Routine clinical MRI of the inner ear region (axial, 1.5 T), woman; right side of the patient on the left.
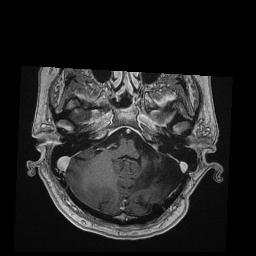
Contrast-enhanced T1-weighted image, slice 29/108 from the bottom; slice spacing 1.5 mm.
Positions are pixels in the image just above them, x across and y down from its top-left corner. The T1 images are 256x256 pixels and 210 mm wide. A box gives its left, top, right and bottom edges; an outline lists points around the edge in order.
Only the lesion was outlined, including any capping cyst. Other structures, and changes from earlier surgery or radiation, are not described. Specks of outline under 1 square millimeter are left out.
Acoustic neuroma (vestibular schwannoma) on the left, box (x1=153 y1=144 x2=160 y2=148). On this slice it is 6.1 mm along its longest axis and 4.5 mm across. The tumor's outline begins on this slice and continues upward.
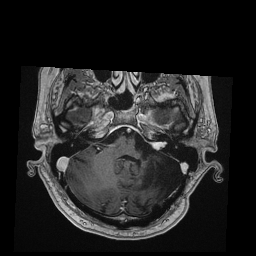
Slice 30 of 108.
The tumor on this image: outline (167,142), (166,141), (151,142), (150,144), (156,151), (159,151), (159,150), (166,147). On this slice it is 14 mm along its longest axis and 8.9 mm across. It enhances and is brighter than brain.
These levels pass through the lower part of a left acoustic neuroma (vestibular schwannoma) that spans 14 mm from bottom to top.